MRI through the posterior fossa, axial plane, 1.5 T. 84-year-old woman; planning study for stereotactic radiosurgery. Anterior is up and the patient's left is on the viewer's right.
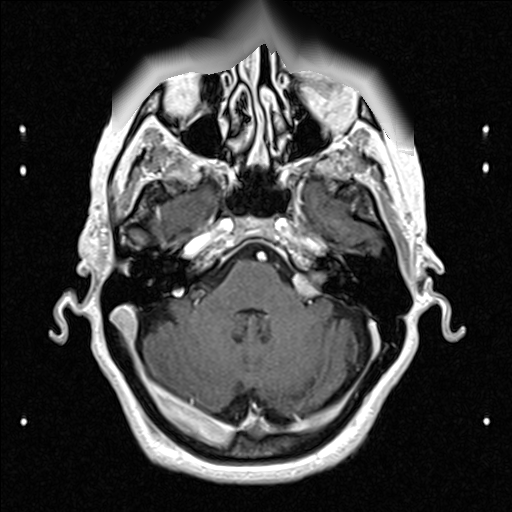
T1-weighted with contrast, slice 32 of 120 (counted upward, 1.5 mm apart).
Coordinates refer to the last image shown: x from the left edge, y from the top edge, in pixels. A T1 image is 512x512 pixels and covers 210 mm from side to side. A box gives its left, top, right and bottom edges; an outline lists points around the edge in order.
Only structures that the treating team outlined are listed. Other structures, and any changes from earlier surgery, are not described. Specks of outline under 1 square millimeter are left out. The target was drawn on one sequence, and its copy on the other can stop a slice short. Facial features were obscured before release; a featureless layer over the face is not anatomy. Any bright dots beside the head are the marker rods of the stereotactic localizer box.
Left vestibular schwannoma (acoustic neuroma): box x1=292, y1=273, x2=324, y2=297. Longest in-plane diameter 13 mm, perpendicular width 10 mm. It enhances unevenly, with darker areas inside.
Cochlea on the left, 2 parts, box x1=334, y1=261, x2=342, y2=270; box x1=328, y1=262, x2=333, y2=268.
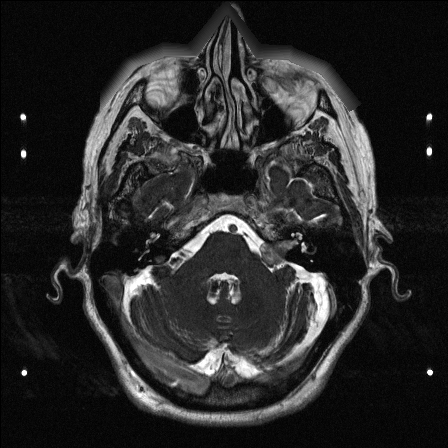
High-resolution T2-weighted (CISS) image at about the same level (slice 30 of 80).
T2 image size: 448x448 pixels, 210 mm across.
Schwannoma, box x1=260, y1=243, x2=288, y2=264. Longest in-plane diameter 14 mm, perpendicular width 10 mm. Compared with the bright fluid it appears gray.
Cochlea on the left, box x1=291, y1=232, x2=303, y2=240.
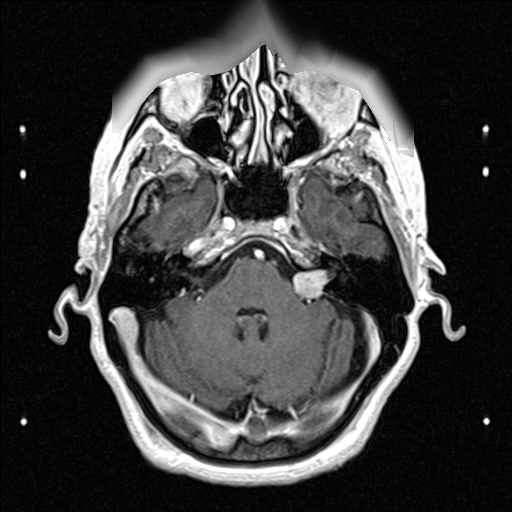
T1-weighted with contrast, one slice higher (33/120).
Schwannoma, box x1=293, y1=270, x2=328, y2=298. Longest in-plane diameter 15 mm, perpendicular width 13 mm. It enhances strongly and fairly evenly.
Cochlea on the left, box x1=329, y1=261, x2=341, y2=270.
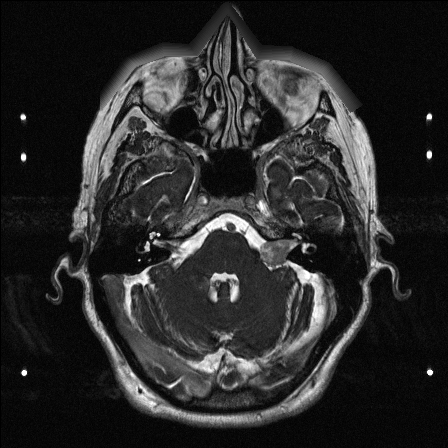
High-resolution T2-weighted (CISS) image at about the same level (slice 31 of 80).
Schwannoma, box x1=260, y1=240, x2=291, y2=265. Longest in-plane diameter 15 mm, perpendicular width 13 mm.
Cochlea on the left, box x1=291, y1=232, x2=302, y2=240.
Largest axial size 15 x 13 mm, craniocaudal extent 10 mm, volume 0.84 cm³ (from the T1 outlines on all slices).
At their closest over all slices, the outlines of the tumor and the cochlea are 3 mm apart.